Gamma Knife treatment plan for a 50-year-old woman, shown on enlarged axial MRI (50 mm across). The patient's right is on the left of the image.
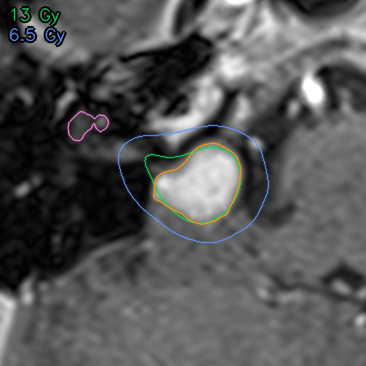
Lower level, T1-weighted with contrast.
FINDINGS:
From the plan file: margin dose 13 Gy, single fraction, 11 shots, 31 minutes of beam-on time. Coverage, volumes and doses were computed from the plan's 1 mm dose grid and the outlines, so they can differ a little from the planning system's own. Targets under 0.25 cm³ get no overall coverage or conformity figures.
The orange line is the outline of the target, a right vestibular schwannoma (acoustic neuroma). The green line is the prescription isodose, 13 Gy, and the blue line is half of it, 6.5 Gy. The pink line outlines the right cochlea. On this slice about 95% of the target is inside the prescription isodose. The cochlea lies outside the 6.5 Gy line on this slice.
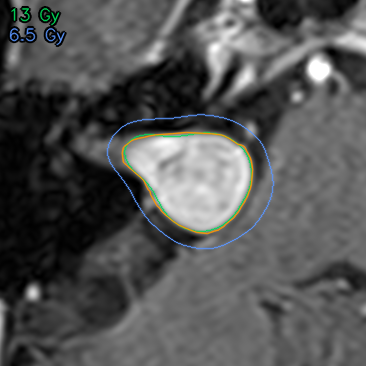
Level of the largest cross-section, T1-weighted with contrast.
On this slice about 96% of the target is inside the prescription isodose.
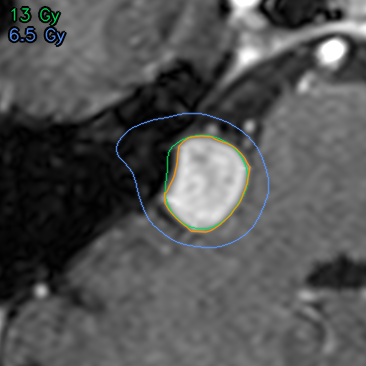
T1-weighted with contrast, upper part of the target.
On this slice about 97% of the target is inside the prescription isodose.
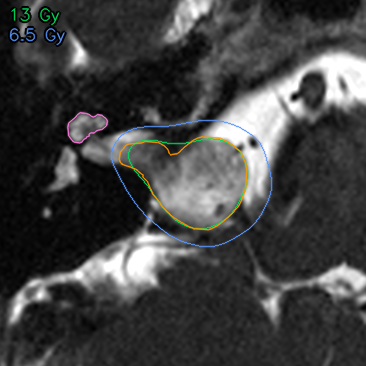
High-resolution T2-weighted (CISS), level of the cochlea.
On this slice about 97% of the target is inside the prescription isodose. The cochlea lies outside the 6.5 Gy line on this slice.
Impression:
Target 1.2 cm³; prescription isodose volume 1.2 cm³; coverage ~96%; selectivity ~0.95; Paddick conformity index ~0.91; gradient index ~2.6; maximum dose ~31 Gy (prescription at the 43% isodose).
Whole-cochlea dose: mean ~2.2 Gy, maximum ~3.4 Gy.